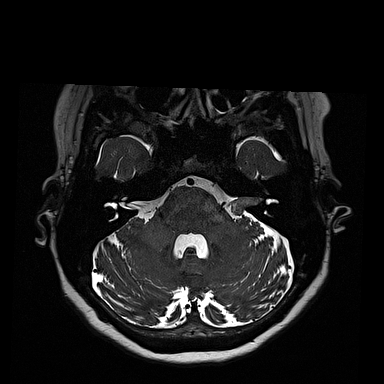
Axial 3 T MRI through the temporal bones and posterior fossa of a female patient; standard radiological display.
Heavily T2-weighted image, slice 32/60 from the bottom; slice spacing 0.5 mm.
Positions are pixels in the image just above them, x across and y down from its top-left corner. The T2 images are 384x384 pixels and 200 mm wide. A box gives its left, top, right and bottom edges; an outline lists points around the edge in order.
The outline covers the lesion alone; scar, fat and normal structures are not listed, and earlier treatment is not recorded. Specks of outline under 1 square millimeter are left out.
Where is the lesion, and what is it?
Left acoustic neuroma (vestibular schwannoma): box [231, 196, 260, 216]. Longest in-plane diameter 16 mm, perpendicular width 9.4 mm. Its signal is lower than that of CSF on this sequence.
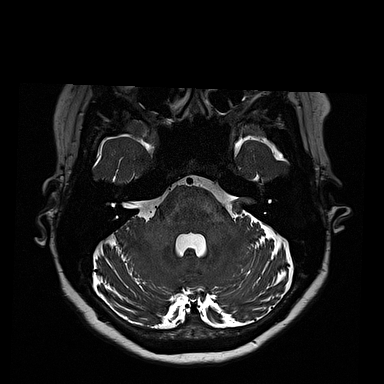
Slice 34 of 60.
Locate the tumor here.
Schwannoma, box [232, 197, 257, 214]. Longest in-plane diameter 14 mm, perpendicular width 8.3 mm. It is darker than the cerebrospinal fluid.
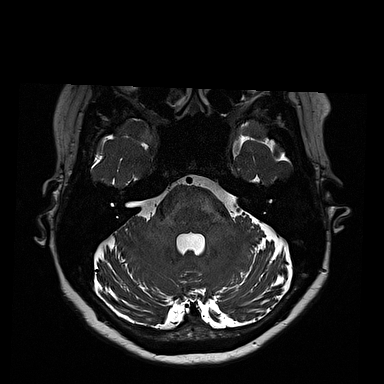
Slice 36 of 60.
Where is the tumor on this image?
Schwannoma, 2 parts, box [233, 205, 241, 213]; box [244, 199, 252, 205]. This slice clips the upper edge of the tumor.
These levels pass through the upper part of a left acoustic neuroma (vestibular schwannoma) that spans 6.5 mm from bottom to top.